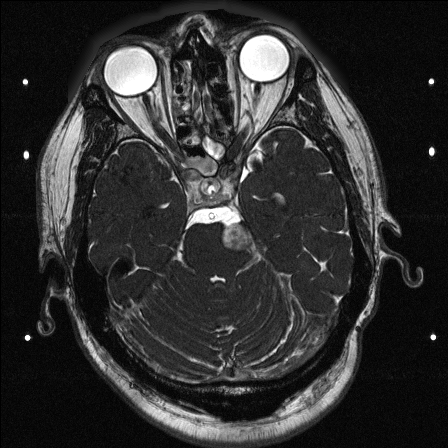
Axial MRI of the head at 1.5 T in a 51-year-old male patient, acquired for Gamma Knife radiosurgery planning. The patient's right is on the left of the image.
High-resolution T2-weighted (CISS) image, slice 27/80 from the bottom; slice spacing 1.5 mm.
FINDINGS:
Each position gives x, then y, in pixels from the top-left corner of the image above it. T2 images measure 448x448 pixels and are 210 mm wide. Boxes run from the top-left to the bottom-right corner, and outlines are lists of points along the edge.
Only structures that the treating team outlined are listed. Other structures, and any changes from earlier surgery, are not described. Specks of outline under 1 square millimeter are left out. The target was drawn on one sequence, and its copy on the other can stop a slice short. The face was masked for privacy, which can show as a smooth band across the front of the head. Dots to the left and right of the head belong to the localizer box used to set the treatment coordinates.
On the patient's left side there is a vestibular schwannoma: box [223, 224, 253, 249]. Longest in-plane diameter 15 mm, perpendicular width 12 mm. It is darker than the cerebrospinal fluid.
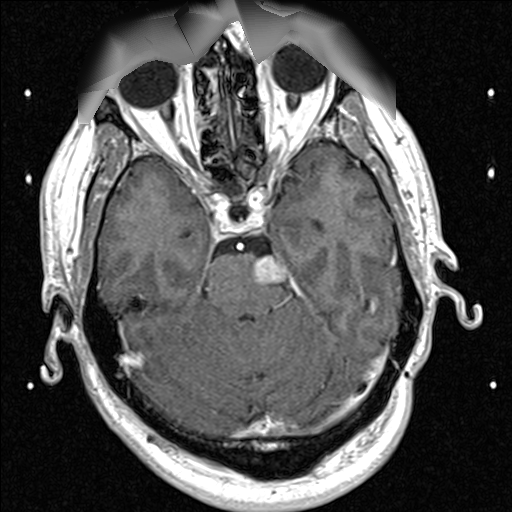
T1-weighted with contrast image at about the same level (slice 37 of 120).
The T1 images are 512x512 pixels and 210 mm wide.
Tumor: box [254, 256, 287, 283]. Longest in-plane diameter 14 mm, perpendicular width 11 mm. It enhances strongly and fairly evenly.
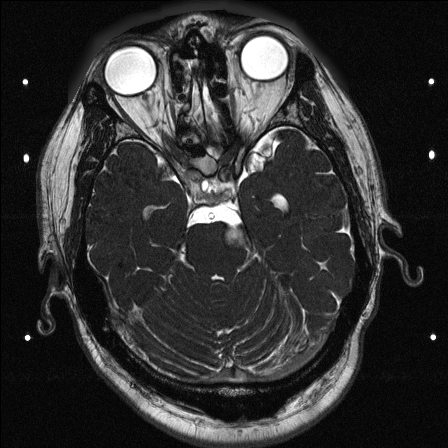
Next slice up, high-resolution T2-weighted (CISS) (28 of 80).
Tumor: box [225, 227, 246, 245]. Longest in-plane diameter 11 mm, perpendicular width 8.8 mm. Its signal is lower than that of CSF on this sequence.
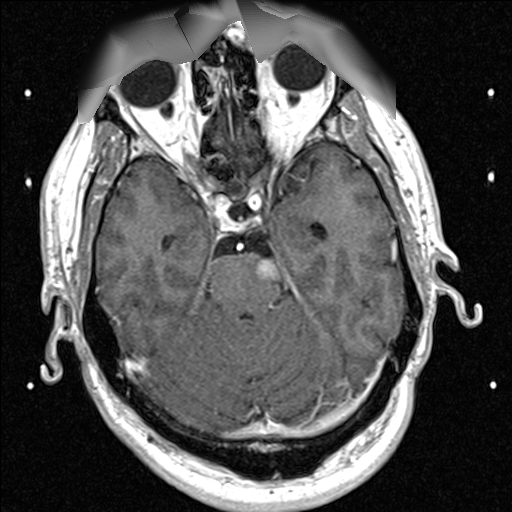
T1-weighted with contrast image at about the same level (slice 38 of 120).
Tumor: box [257, 261, 278, 279]. Longest in-plane diameter 9.4 mm, perpendicular width 7.8 mm. It is bright after contrast. This is the highest slice with a tumor outline.
Impression:
These levels pass through the upper part of a left vestibular schwannoma that spans 26 mm from bottom to top.